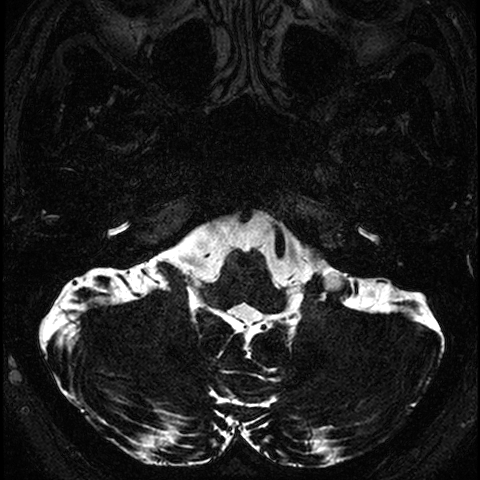
Routine clinical MRI of the inner ear region (axial, 3 T), male patient; right side of the patient on the left.
Slice 8 of 40, heavily T2-weighted (0.5 mm spacing, numbered from below).
FINDINGS:
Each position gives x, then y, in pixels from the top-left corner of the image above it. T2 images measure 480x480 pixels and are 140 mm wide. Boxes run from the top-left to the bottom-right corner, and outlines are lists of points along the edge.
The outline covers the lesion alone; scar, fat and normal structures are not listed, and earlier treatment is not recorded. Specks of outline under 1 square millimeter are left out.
On the patient's left side there is a vestibular schwannoma: outline (302 247), (300 249), (300 253), (310 260), (315 273), (323 273), (325 275), (323 287), (332 294), (341 292), (345 287), (345 280), (343 280), (335 271), (332 271), (329 264), (326 263), (320 255), (309 248). It measures 17 x 6.1 mm on this slice (longest diameter and the width at right angles to it). It is darker than the cerebrospinal fluid.
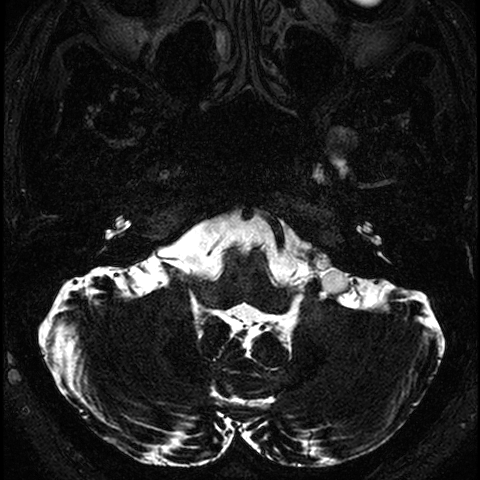
1 mm higher: slice 10/40.
Schwannoma, outline (287 231), (293 238), (292 256), (311 264), (323 273), (318 279), (319 288), (328 297), (334 298), (350 292), (350 279), (336 271), (335 265), (321 250), (304 237), (297 236), (292 229). It measures 26 x 8.4 mm on this slice (longest diameter and the width at right angles to it). Its signal is lower than that of CSF on this sequence.
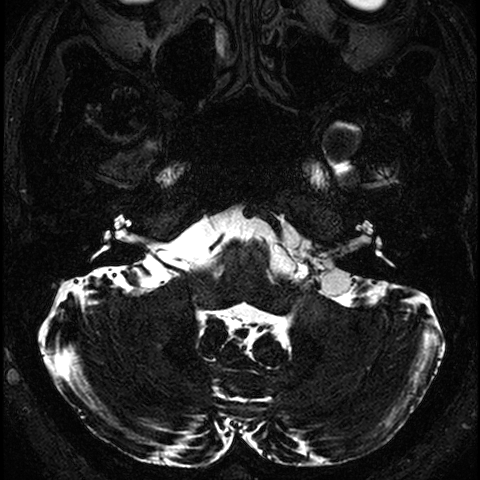
1 mm higher: slice 12/40.
Schwannoma, outline (286 222), (283 225), (284 245), (291 248), (295 263), (300 264), (307 260), (319 270), (319 292), (334 296), (350 291), (352 276), (340 267), (338 262), (349 251), (370 244), (371 237), (363 235), (340 249), (322 250). It measures 27 x 22 mm on this slice (longest diameter and the width at right angles to it). Compared with the bright fluid it appears gray.
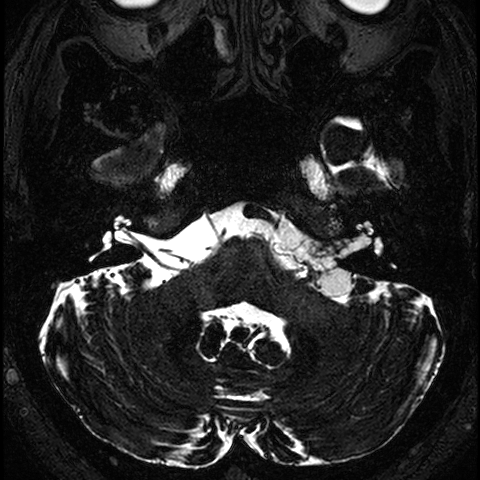
1 mm higher: slice 14/40.
Schwannoma, outline (279 224), (282 249), (297 265), (307 267), (305 280), (309 287), (327 297), (353 291), (352 277), (338 260), (363 246), (370 246), (371 238), (363 236), (335 243), (320 243), (305 234), (297 234), (287 221). It measures 29 x 23 mm on this slice (longest diameter and the width at right angles to it). Its signal is lower than that of CSF on this sequence.
Summary:
The tumor is at its widest on slice 14: 29 x 23 mm. Over all slices it is 13 mm tall, with a volume of 2.2 cm³.